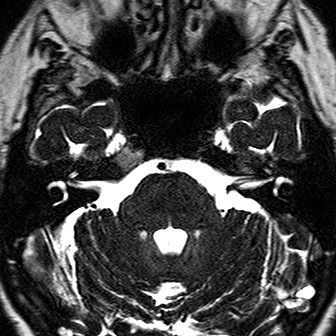
Routine clinical MRI of the inner ear region (axial, 1.5 T), female patient; right side of the patient on the left.
T2-weighted 3D DRIVE, slice 23 of 40 (counted upward, 0.7 mm apart).
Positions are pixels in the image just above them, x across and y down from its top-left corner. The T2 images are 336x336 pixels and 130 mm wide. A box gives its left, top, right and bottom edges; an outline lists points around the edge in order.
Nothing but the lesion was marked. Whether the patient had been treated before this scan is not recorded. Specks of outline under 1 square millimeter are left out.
On the patient's left side there is a vestibular schwannoma: box {"left": 227, "top": 184, "right": 239, "bottom": 192}. Longest in-plane diameter 5.1 mm, perpendicular width 3 mm.
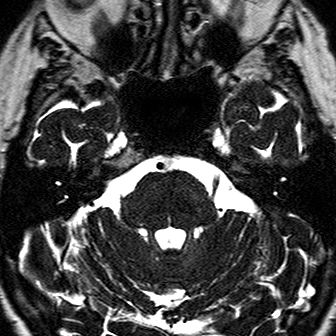
1.4 mm higher: slice 25/40.
Tumor: box {"left": 226, "top": 186, "right": 232, "bottom": 192}. Longest in-plane diameter 2.7 mm, perpendicular width 2.5 mm. This slice clips the upper edge of the tumor.
These levels pass through the upper part of the tumor, which is 9.1 mm tall in all.